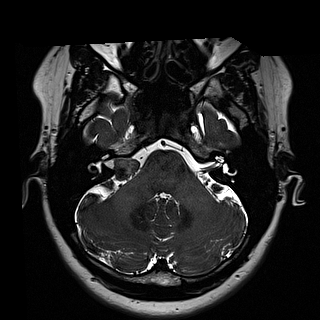
Axial MRI of the internal auditory canals at 3 T in a woman, from routine clinical care. The patient's right is on the left of the image.
Slice 12 of 28, T2-weighted 3D SPACE (1 mm spacing, numbered from below).
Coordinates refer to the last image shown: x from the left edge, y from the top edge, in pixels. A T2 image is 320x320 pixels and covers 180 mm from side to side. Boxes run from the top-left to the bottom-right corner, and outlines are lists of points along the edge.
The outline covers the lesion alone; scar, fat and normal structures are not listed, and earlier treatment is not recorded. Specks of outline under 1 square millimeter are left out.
There is a right-sided vestibular schwannoma (acoustic neuroma), outline [114, 159], [115, 175], [116, 175], [116, 178], [119, 181], [124, 181], [124, 180], [128, 179], [129, 177], [133, 176], [138, 171], [139, 166], [140, 166], [140, 163], [135, 159], [125, 158], [125, 157], [116, 157]. Longest in-plane diameter 16 mm, perpendicular width 14 mm. It is darker than the cerebrospinal fluid.
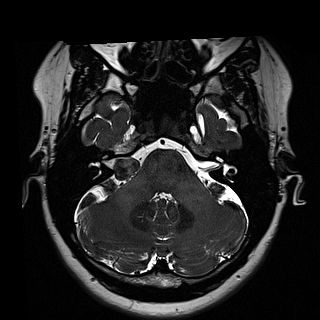
1 mm higher: slice 13/28.
Tumor: outline [136, 159], [134, 159], [133, 157], [126, 157], [126, 156], [117, 157], [115, 159], [115, 165], [114, 165], [113, 170], [115, 171], [116, 178], [119, 181], [126, 180], [126, 179], [132, 177], [136, 173], [136, 171], [140, 167], [140, 163]. Longest in-plane diameter 16 mm, perpendicular width 14 mm. Its signal is lower than that of CSF on this sequence.
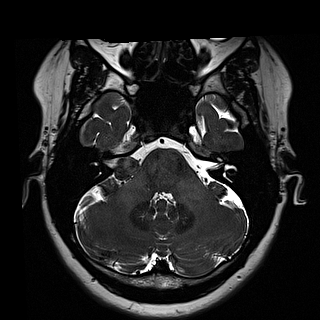
1 mm higher: slice 14/28.
Tumor: outline [136, 159], [133, 159], [131, 157], [121, 157], [118, 160], [118, 166], [115, 169], [115, 176], [119, 181], [127, 180], [138, 172], [138, 170], [140, 169], [140, 163]. Longest in-plane diameter 16 mm, perpendicular width 13 mm. Compared with the bright fluid it appears gray.
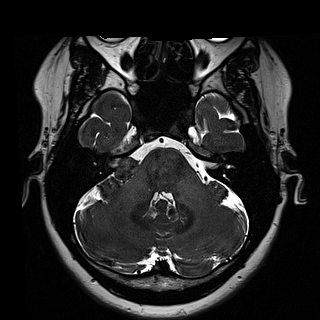
1 mm higher: slice 15/28.
Tumor: outline [131, 157], [122, 157], [119, 161], [119, 166], [115, 169], [115, 176], [120, 181], [125, 181], [125, 180], [129, 179], [138, 171], [138, 162]. Longest in-plane diameter 15 mm, perpendicular width 12 mm. It is darker than the cerebrospinal fluid.
These levels pass through the middle part of a right vestibular schwannoma (acoustic neuroma) that spans 12 mm from bottom to top.